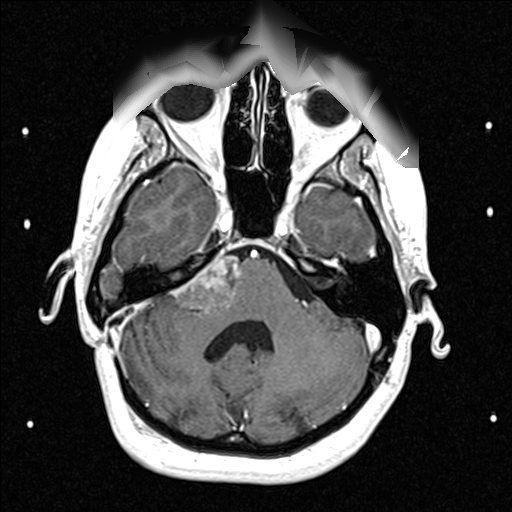
MRI through the posterior fossa, axial plane, 1.5 T. 42-year-old female patient; planning study for stereotactic radiosurgery. Anterior is up and the patient's left is on the viewer's right.
Contrast-enhanced T1-weighted image, slice 41/120 from the bottom; slice spacing 1.5 mm.
Findings:
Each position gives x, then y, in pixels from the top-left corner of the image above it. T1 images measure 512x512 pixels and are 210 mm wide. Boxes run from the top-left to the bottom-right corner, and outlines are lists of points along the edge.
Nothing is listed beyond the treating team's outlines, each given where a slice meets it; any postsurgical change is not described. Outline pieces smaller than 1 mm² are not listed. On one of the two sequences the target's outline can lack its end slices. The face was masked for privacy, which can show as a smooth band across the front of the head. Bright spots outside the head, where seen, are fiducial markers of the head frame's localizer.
Right vestibular schwannoma (acoustic neuroma): box [176, 256, 240, 311]. It measures 32 x 18 mm on this slice (longest diameter and the width at right angles to it). It enhances unevenly, with darker areas inside.
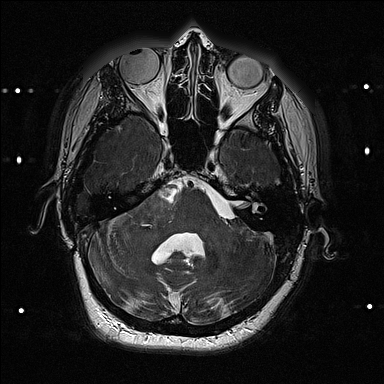
T2-weighted 3D turbo spin-echo image at about the same level (slice 24 of 40).
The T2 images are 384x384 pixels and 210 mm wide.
The tumor on this image: box [131, 184, 180, 226]. It measures 31 x 19 mm on this slice (longest diameter and the width at right angles to it).
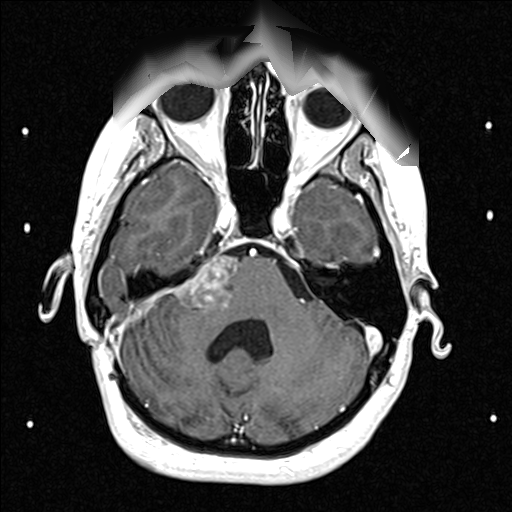
Contrast-enhanced T1-weighted, one slice higher (42/120).
The tumor on this image: box [176, 255, 239, 308]. It measures 30 x 18 mm on this slice (longest diameter and the width at right angles to it).
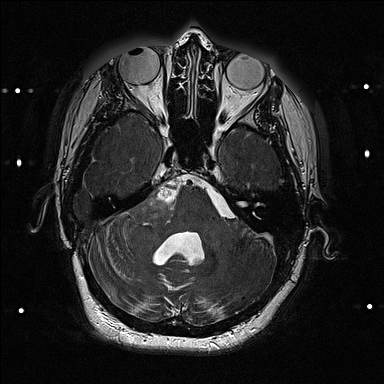
T2-weighted 3D turbo spin-echo image at about the same level (slice 25 of 40).
The tumor on this image: box [131, 184, 179, 223]. It measures 30 x 18 mm on this slice (longest diameter and the width at right angles to it).
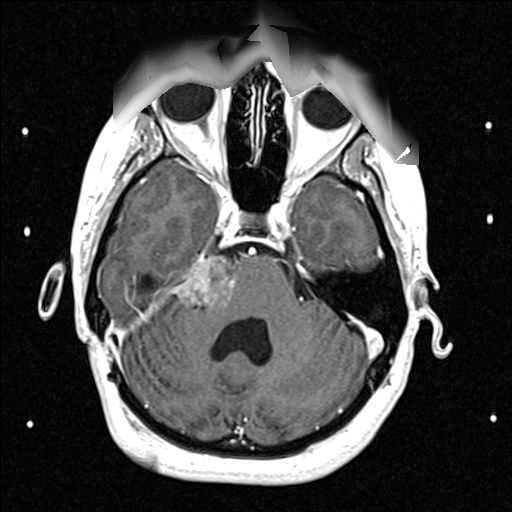
Contrast-enhanced T1-weighted, one slice higher (43/120).
The tumor on this image: box [178, 255, 235, 308]. It measures 27 x 20 mm on this slice (longest diameter and the width at right angles to it). The lesion enhances.
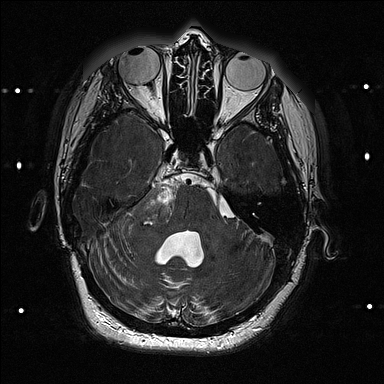
T2-weighted 3D turbo spin-echo image at about the same level (slice 26 of 40).
The tumor on this image: box [133, 184, 176, 223]. It measures 27 x 19 mm on this slice (longest diameter and the width at right angles to it).
Impression:
These levels pass through the middle part of a right vestibular schwannoma (acoustic neuroma) that spans 26 mm from bottom to top.